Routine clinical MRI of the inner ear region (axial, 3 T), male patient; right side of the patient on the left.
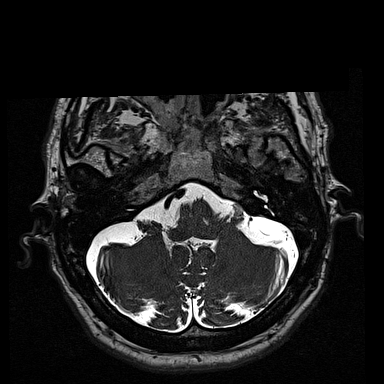
Heavily T2-weighted, slice 11 of 60 (counted upward, 0.5 mm apart).
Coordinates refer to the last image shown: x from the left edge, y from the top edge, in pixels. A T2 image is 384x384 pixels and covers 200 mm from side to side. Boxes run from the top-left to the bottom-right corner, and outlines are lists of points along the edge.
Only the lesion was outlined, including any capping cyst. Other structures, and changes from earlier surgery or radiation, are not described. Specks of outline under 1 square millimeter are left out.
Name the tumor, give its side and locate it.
Left vestibular schwannoma: box [233, 204, 243, 215]. It measures 7.7 x 5.4 mm on this slice (longest diameter and the width at right angles to it).
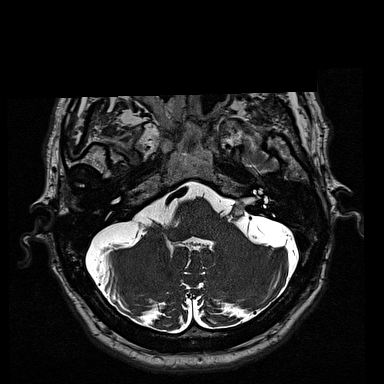
Slice 13 of 60.
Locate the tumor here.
The tumor on this image: outline (243, 201), (234, 202), (234, 204), (232, 206), (232, 209), (231, 209), (232, 210), (232, 215), (234, 217), (239, 217), (240, 215), (245, 214), (245, 205), (244, 205). It measures 9.5 x 8 mm on this slice (longest diameter and the width at right angles to it). Compared with the bright fluid it appears gray.
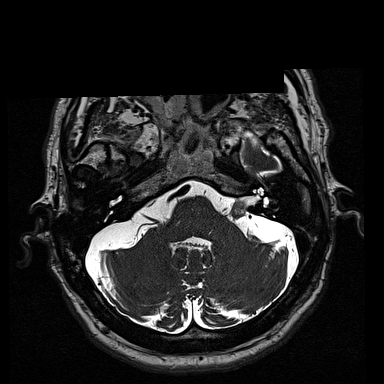
Slice 15 of 60.
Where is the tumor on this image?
The tumor on this image: outline (245, 201), (238, 201), (233, 204), (232, 209), (230, 211), (230, 215), (232, 216), (232, 218), (239, 219), (240, 217), (243, 217), (243, 214), (245, 214), (246, 208), (248, 207), (248, 205), (245, 203). It measures 11 x 8.2 mm on this slice (longest diameter and the width at right angles to it).
These levels pass through the lower part of a left vestibular schwannoma that spans 9 mm from bottom to top.